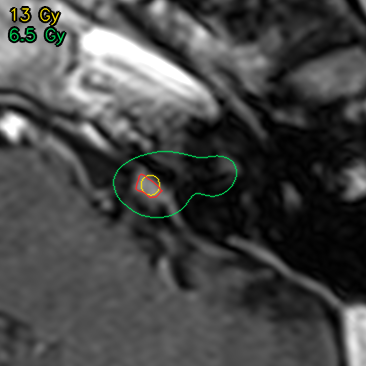
Radiosurgery plan review: outlines and dose lines on magnified axial MRI, field 50 mm wide, radiological orientation. 70-year-old woman.
Post-gadolinium T1-weighted, lower part of the target.
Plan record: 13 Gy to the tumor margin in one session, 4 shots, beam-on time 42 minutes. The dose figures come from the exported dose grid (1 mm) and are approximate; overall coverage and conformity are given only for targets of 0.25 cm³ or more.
The red line is the outline of the target, a left vestibular schwannoma (acoustic neuroma). The yellow line is the prescription isodose, 13 Gy, and the green line is half of it, 6.5 Gy. The prescription line covers about 75% of the target on this slice.
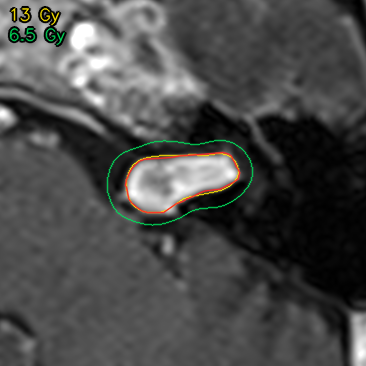
Level of the largest cross-section, post-gadolinium T1-weighted.
The prescription line encloses essentially the whole target on this slice.
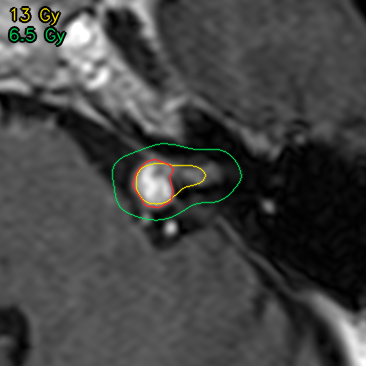
Upper level, post-gadolinium T1-weighted.
The prescription line covers about 89% of the target on this slice.
The 13 Gy line is the 44% isodose (maximum about 29 Gy). It encloses 0.42 cm³ and covers about 93% of the 0.40 cm³ target, with selectivity near 0.88, a Paddick index near 0.82 and a gradient index near 3.0.